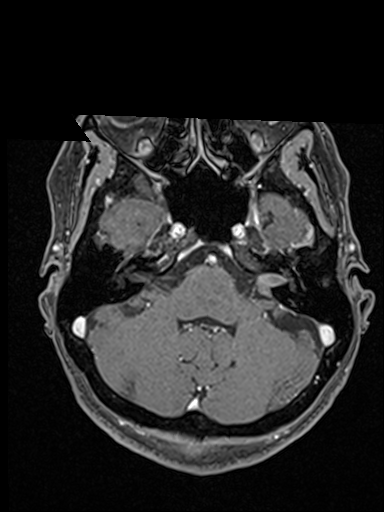
Routine clinical MRI of the inner ear region (axial, 1.5 T), female patient; right side of the patient on the left.
Contrast-enhanced T1-weighted image, slice 19/36 from the bottom; slice spacing 0.9 mm.
FINDINGS:
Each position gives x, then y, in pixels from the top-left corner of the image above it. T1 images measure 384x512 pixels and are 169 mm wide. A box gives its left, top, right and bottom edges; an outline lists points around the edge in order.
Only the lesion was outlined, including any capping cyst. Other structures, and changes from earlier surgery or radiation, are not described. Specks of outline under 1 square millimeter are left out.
Left vestibular schwannoma: outline (258 276), (256 280), (256 288), (258 293), (270 299), (273 299), (271 288), (277 288), (277 286), (280 286), (287 282), (287 280), (284 277), (279 276), (277 274), (262 274). It measures 14 x 12 mm on this slice (longest diameter and the width at right angles to it).
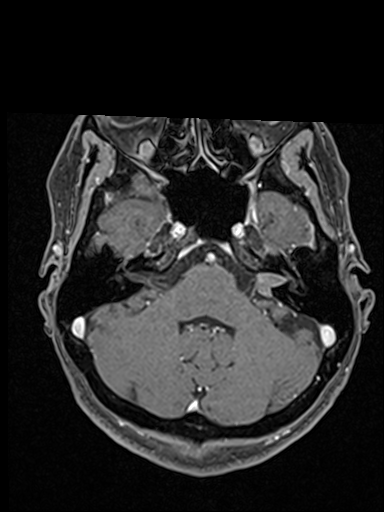
0.9 mm higher: slice 20/36.
Tumor: outline (255 282), (256 282), (256 288), (258 289), (259 293), (266 298), (272 299), (273 296), (271 294), (271 287), (280 286), (281 284), (286 282), (287 279), (273 273), (258 273), (256 275). It measures 14 x 13 mm on this slice (longest diameter and the width at right angles to it).
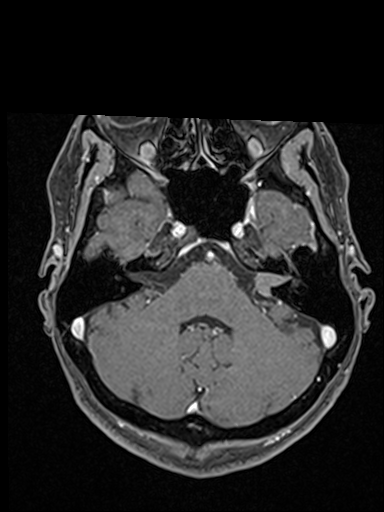
0.9 mm higher: slice 21/36.
Tumor: outline (254 286), (256 287), (260 295), (263 295), (266 298), (273 298), (271 288), (282 285), (283 283), (291 280), (292 277), (261 272), (255 276). It measures 17 x 12 mm on this slice (longest diameter and the width at right angles to it).
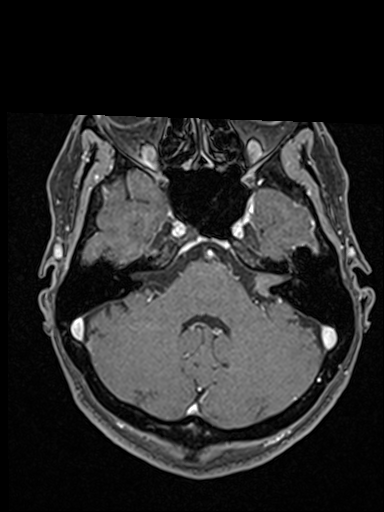
0.9 mm higher: slice 22/36.
Tumor: outline (256 290), (258 291), (258 293), (266 297), (269 297), (269 289), (272 285), (277 285), (284 281), (287 281), (288 279), (290 279), (290 276), (278 276), (269 273), (258 273), (255 277). It measures 16 x 12 mm on this slice (longest diameter and the width at right angles to it).
Impression:
The tumor is at its widest on slice 21: 17 x 12 mm. Over all slices it is 8.2 mm tall, with a volume of 0.49 cm³.